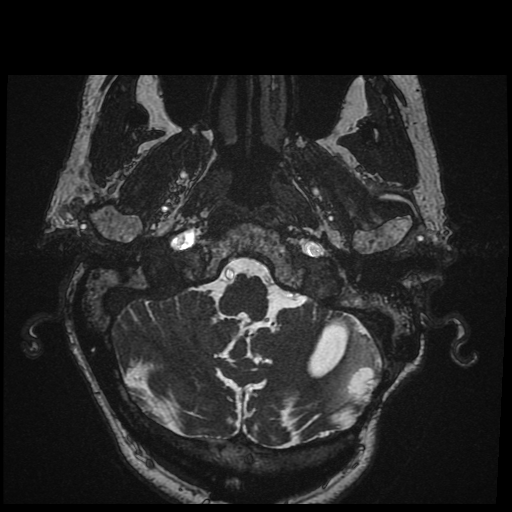
Routine clinical MRI of the inner ear region (axial, 1.5 T), woman; right side of the patient on the left.
FIESTA image, slice 15/72 from the bottom; slice spacing 0.5 mm.
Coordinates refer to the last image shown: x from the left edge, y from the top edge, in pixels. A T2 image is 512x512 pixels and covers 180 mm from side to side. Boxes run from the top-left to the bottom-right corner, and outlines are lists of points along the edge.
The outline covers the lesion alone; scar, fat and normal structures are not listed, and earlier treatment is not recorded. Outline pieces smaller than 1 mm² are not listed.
Left vestibular schwannoma: outline (341 322), (329 321), (326 324), (322 339), (316 346), (309 363), (309 372), (312 377), (322 377), (326 375), (337 365), (344 353), (347 330). Longest in-plane diameter 22 mm, perpendicular width 10 mm.
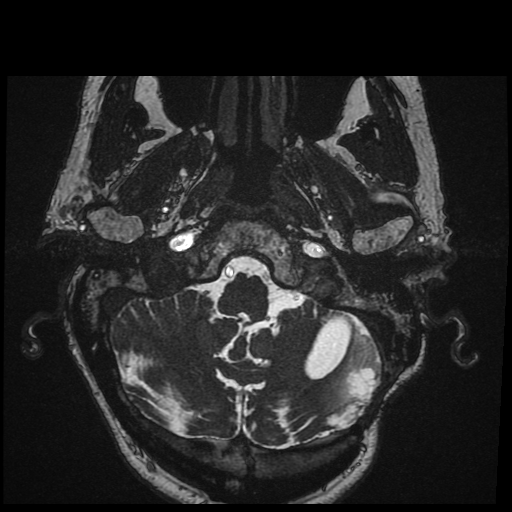
Slice 17 of 72.
Schwannoma, outline (348 321), (331 318), (329 323), (318 333), (314 346), (307 357), (305 371), (309 377), (313 379), (321 378), (341 359), (349 342), (350 323). Longest in-plane diameter 24 mm, perpendicular width 12 mm.
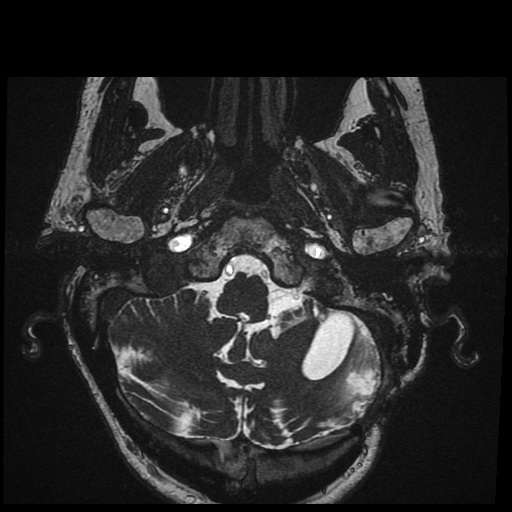
Slice 19 of 72.
Schwannoma, outline (348 314), (336 312), (329 316), (328 320), (319 328), (304 361), (304 371), (308 378), (312 380), (322 379), (329 375), (344 358), (353 334), (353 325). Longest in-plane diameter 26 mm, perpendicular width 13 mm.
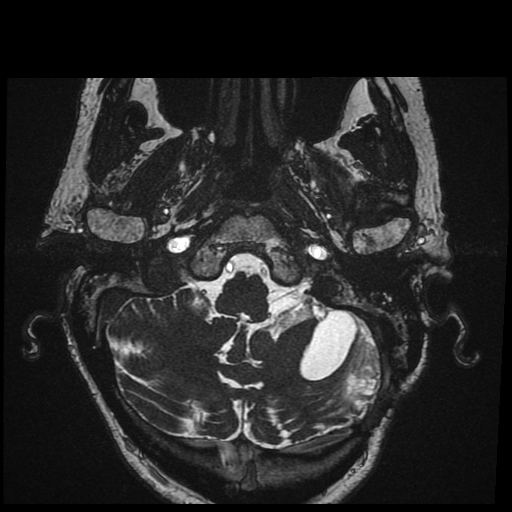
Slice 21 of 72.
Schwannoma, outline (348 313), (332 311), (315 328), (312 340), (304 350), (300 370), (307 380), (322 380), (333 373), (344 361), (356 333), (356 323). Longest in-plane diameter 28 mm, perpendicular width 15 mm.
These levels pass through the lower part of the tumor, which is 30 mm tall in all.